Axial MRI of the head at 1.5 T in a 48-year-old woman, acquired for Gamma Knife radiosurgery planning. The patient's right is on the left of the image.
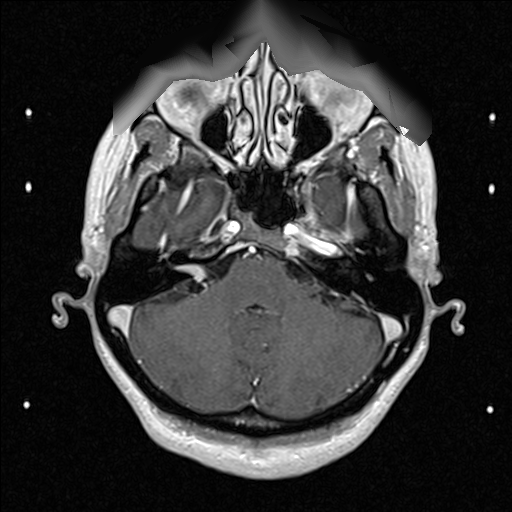
Contrast-enhanced T1-weighted 3D gradient-echo, slice 37 of 120 (counted upward, 1.5 mm apart).
FINDINGS:
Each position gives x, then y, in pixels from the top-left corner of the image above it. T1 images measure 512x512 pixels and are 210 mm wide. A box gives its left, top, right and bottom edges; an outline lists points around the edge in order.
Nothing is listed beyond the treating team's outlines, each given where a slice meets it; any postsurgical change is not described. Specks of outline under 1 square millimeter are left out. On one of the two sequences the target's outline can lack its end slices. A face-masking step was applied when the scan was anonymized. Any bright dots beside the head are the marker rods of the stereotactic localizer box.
Right vestibular schwannoma (acoustic neuroma): outline (175, 267), (185, 265), (198, 265), (203, 267), (207, 276), (201, 282), (197, 282), (193, 278), (193, 276), (188, 273), (174, 269). Longest in-plane diameter 14 mm, perpendicular width 7 mm. Enhancement is strong and mostly uniform.
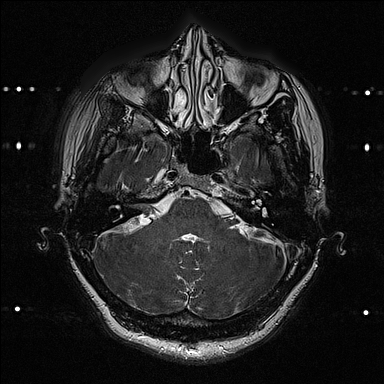
Nearly the same level, high-resolution T2-weighted, slice 23/40.
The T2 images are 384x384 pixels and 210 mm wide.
Schwannoma, outline (153, 212), (149, 216), (147, 216), (145, 212), (134, 209), (133, 206), (140, 204), (147, 204), (150, 206). Longest in-plane diameter 11 mm, perpendicular width 5.9 mm. Its signal is lower than that of CSF on this sequence.
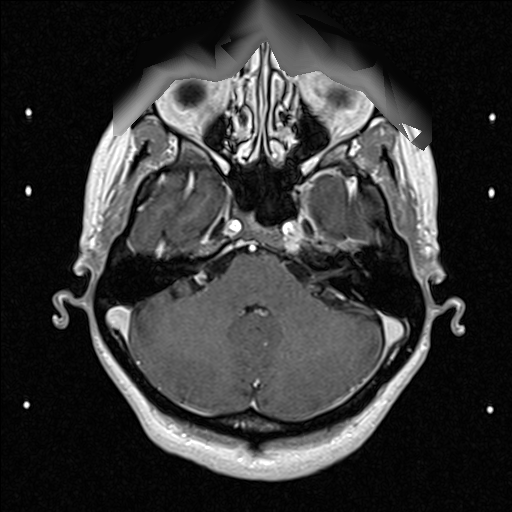
Contrast-enhanced T1-weighted 3D gradient-echo, one slice higher (38/120).
Schwannoma, box [196, 271, 206, 280]. Longest in-plane diameter 4.3 mm, perpendicular width 3.9 mm. It is bright after contrast. This is the highest slice with a tumor outline.
Impression:
These levels pass through the upper part of a right vestibular schwannoma (acoustic neuroma) that spans 6 mm from bottom to top.